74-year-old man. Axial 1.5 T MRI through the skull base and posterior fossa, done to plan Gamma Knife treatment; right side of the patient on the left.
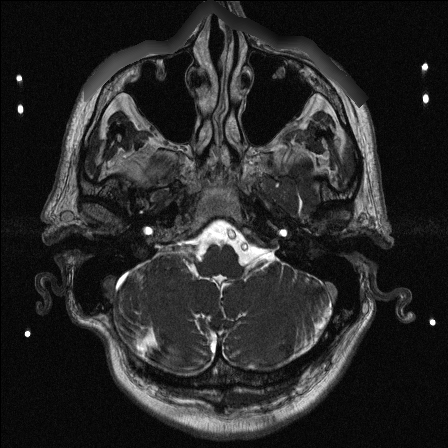
CISS image, slice 23/80 from the bottom; slice spacing 1.5 mm.
Findings:
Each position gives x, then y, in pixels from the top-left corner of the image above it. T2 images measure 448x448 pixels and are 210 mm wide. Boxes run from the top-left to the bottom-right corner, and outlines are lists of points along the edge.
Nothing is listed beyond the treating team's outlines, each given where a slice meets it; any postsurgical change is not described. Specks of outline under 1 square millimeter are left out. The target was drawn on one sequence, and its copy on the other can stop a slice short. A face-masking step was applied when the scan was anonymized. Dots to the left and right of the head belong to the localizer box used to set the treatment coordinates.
There is a right-sided acoustic neuroma (vestibular schwannoma), outline [193, 248], [193, 252], [192, 254], [187, 260], [179, 258], [176, 254], [176, 251], [179, 246], [189, 245]. Longest in-plane diameter 8.4 mm, perpendicular width 7.7 mm. Its signal is lower than that of CSF on this sequence.
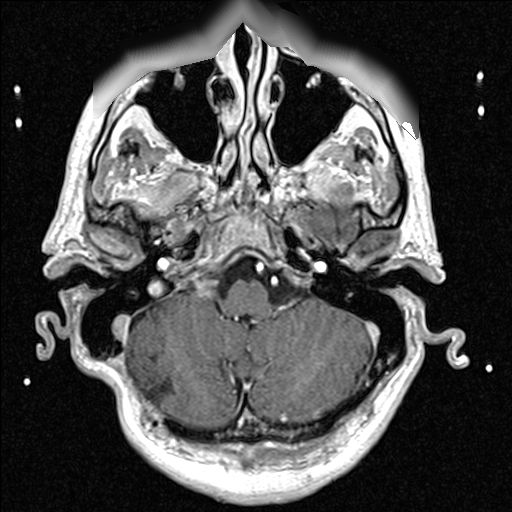
Nearly the same level, contrast-enhanced T1-weighted, slice 29/120.
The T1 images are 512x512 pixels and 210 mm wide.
Schwannoma, outline [197, 291], [197, 288], [201, 281], [203, 281], [206, 280], [214, 282], [216, 288], [210, 297], [206, 296], [200, 296]. Longest in-plane diameter 8.1 mm, perpendicular width 7.6 mm. It enhances and is brighter than brain. This is the lowest slice with a tumor outline.
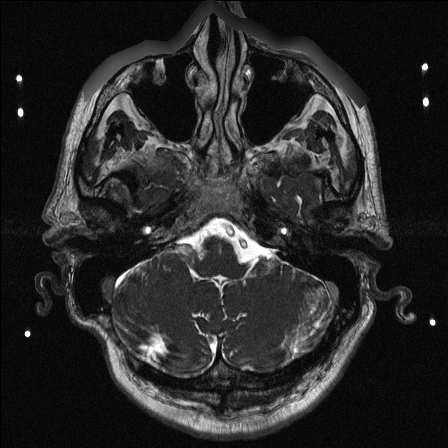
Slice 24 of 80, CISS.
Schwannoma, outline [192, 248], [193, 254], [188, 259], [183, 261], [172, 260], [168, 254], [172, 248], [180, 245], [189, 245]. Longest in-plane diameter 12 mm, perpendicular width 7.9 mm. Compared with the bright fluid it appears gray.
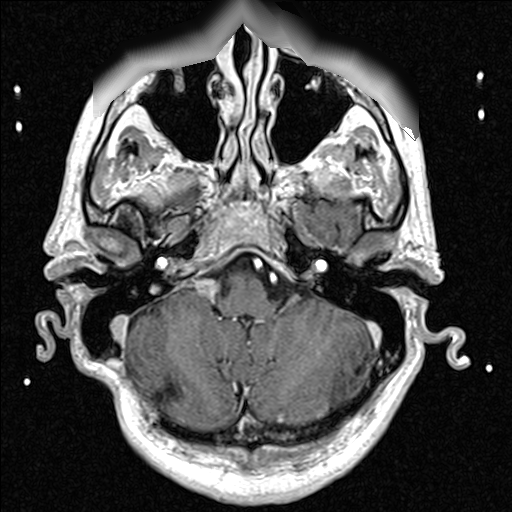
Nearly the same level, contrast-enhanced T1-weighted, slice 30/120.
Schwannoma, outline [195, 288], [195, 285], [200, 281], [204, 279], [214, 280], [215, 281], [217, 287], [217, 290], [208, 298], [199, 294]. Longest in-plane diameter 9.4 mm, perpendicular width 7.8 mm. It enhances strongly and fairly evenly.
Summary:
These levels pass through the lower part of a right acoustic neuroma (vestibular schwannoma) that spans 20 mm from bottom to top.